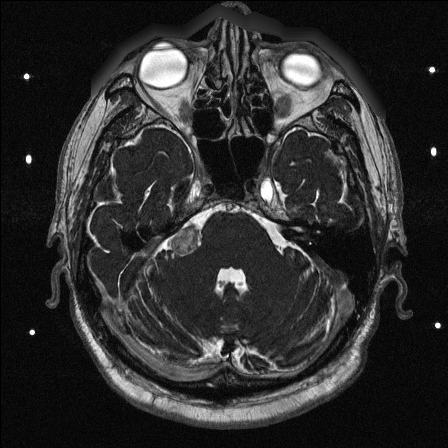
Axial MRI of the head at 1.5 T in a 73-year-old male patient, acquired for Gamma Knife radiosurgery planning. The patient's right is on the left of the image.
CISS, slice 29 of 80 (counted upward, 1.5 mm apart).
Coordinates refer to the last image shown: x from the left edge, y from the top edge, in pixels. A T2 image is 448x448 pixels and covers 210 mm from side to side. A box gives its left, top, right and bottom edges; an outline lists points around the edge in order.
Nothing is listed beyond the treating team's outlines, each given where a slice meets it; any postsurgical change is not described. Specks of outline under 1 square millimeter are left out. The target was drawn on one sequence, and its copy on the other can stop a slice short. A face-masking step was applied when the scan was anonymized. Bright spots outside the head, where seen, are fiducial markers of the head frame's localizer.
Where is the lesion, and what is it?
On the patient's right side there is a vestibular schwannoma (acoustic neuroma): box (x1=171 y1=224 x2=202 y2=256). It measures 17 x 13 mm on this slice (longest diameter and the width at right angles to it). Its signal is lower than that of CSF on this sequence.
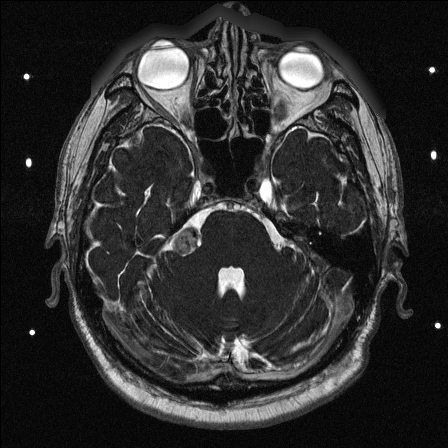
CISS, one slice higher (30/80).
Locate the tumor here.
Tumor: box (x1=172 y1=226 x2=202 y2=255). It measures 15 x 12 mm on this slice (longest diameter and the width at right angles to it).
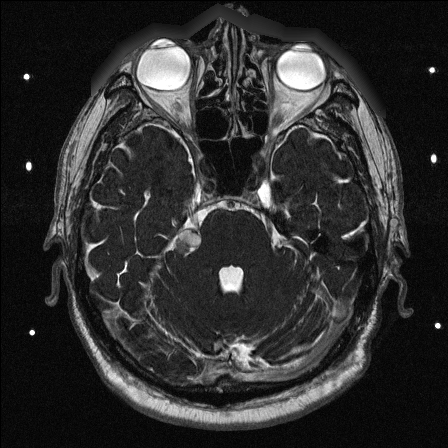
CISS, one slice higher (31/80).
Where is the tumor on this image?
Tumor: box (x1=174 y1=228 x2=202 y2=254). It measures 14 x 11 mm on this slice (longest diameter and the width at right angles to it).
These levels pass through the middle part of a right vestibular schwannoma (acoustic neuroma) that spans 20 mm from bottom to top.